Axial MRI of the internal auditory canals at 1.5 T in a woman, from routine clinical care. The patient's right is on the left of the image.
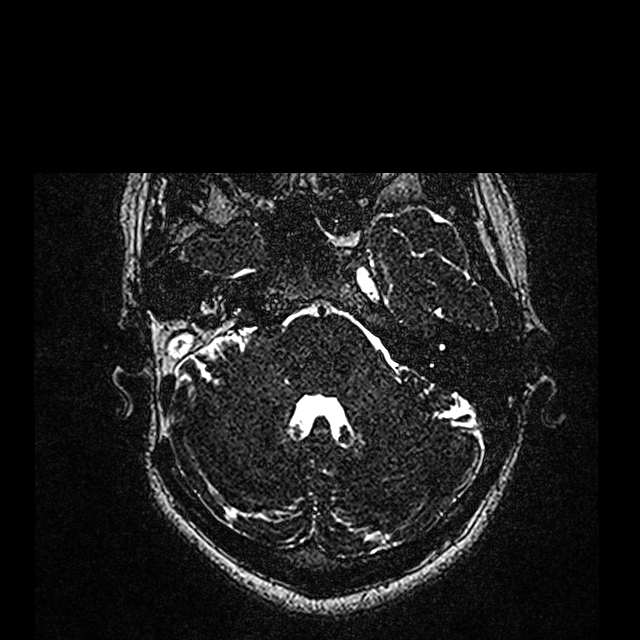
Heavily T2-weighted image, slice 43/72 from the bottom; slice spacing 0.6 mm.
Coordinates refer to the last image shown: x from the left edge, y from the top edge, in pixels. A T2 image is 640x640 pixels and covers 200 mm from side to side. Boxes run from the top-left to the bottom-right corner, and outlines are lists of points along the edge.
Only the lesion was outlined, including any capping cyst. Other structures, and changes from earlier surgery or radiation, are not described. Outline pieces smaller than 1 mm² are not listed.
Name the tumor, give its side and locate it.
Right vestibular schwannoma: box {"left": 260, "top": 326, "right": 280, "bottom": 338}. Longest in-plane diameter 6.3 mm, perpendicular width 3.7 mm.
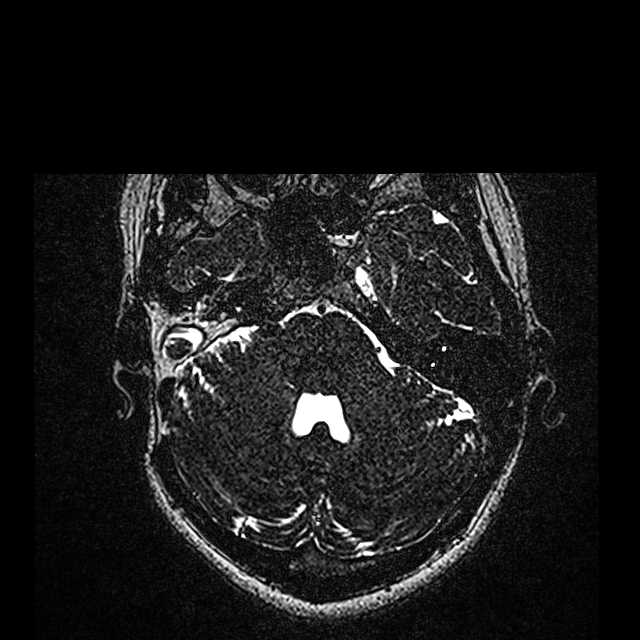
Slice 45 of 72, 1.2 mm higher.
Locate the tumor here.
Schwannoma, box {"left": 260, "top": 324, "right": 280, "bottom": 336}. Longest in-plane diameter 6.3 mm, perpendicular width 3.8 mm.
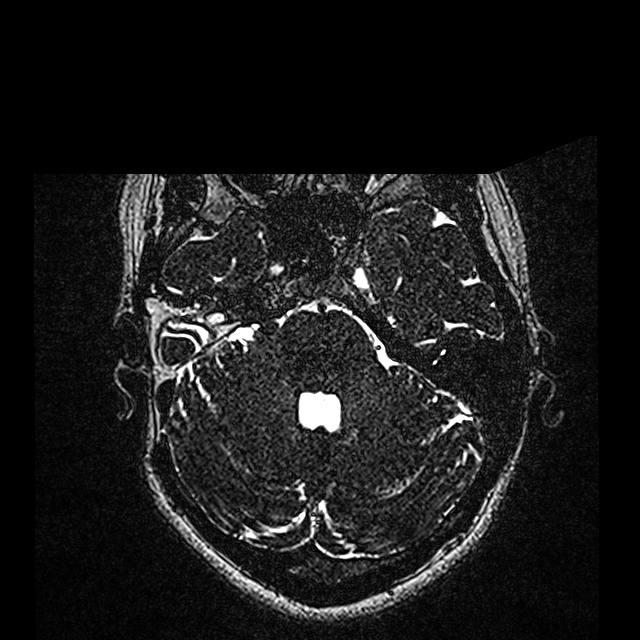
Slice 47 of 72, 1.2 mm higher.
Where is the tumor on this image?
Schwannoma, box {"left": 261, "top": 320, "right": 278, "bottom": 332}. Longest in-plane diameter 5.5 mm, perpendicular width 3.6 mm.
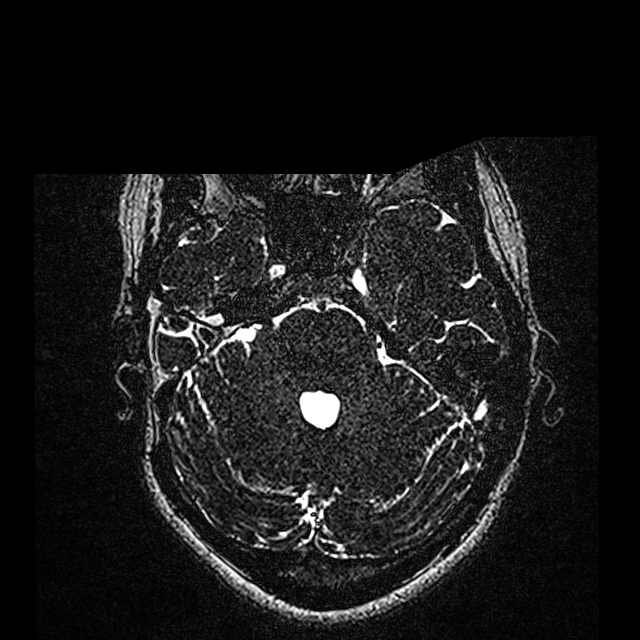
Slice 49 of 72, 1.2 mm higher.
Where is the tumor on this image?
Schwannoma, box {"left": 262, "top": 319, "right": 273, "bottom": 331}. Longest in-plane diameter 3.9 mm, perpendicular width 3.2 mm. This slice clips the upper edge of the tumor.
These levels pass through the upper part of the tumor, which is 9 mm tall in all.